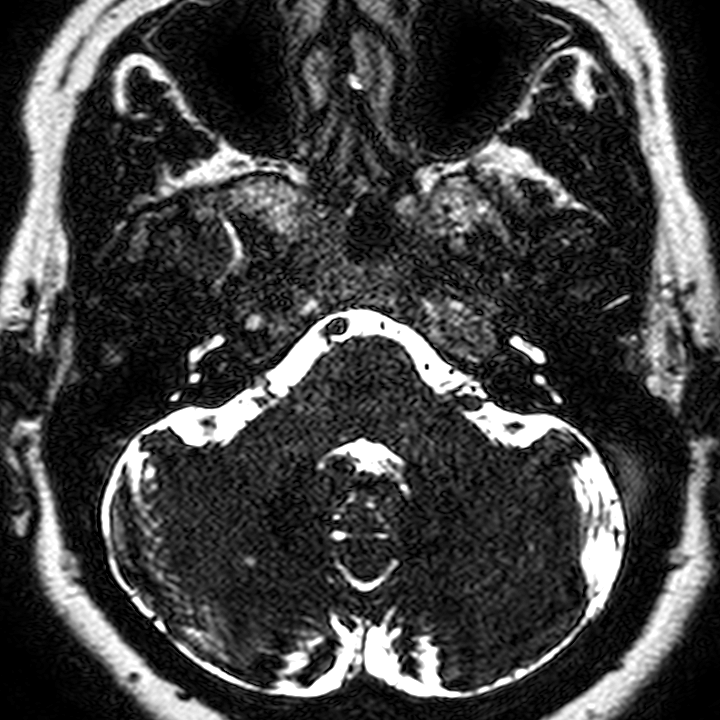
Axial 1.5 T MRI through the temporal bones and posterior fossa of a woman; standard radiological display.
Heavily T2-weighted, slice 29 of 67 (counted upward, 0.6 mm apart).
Findings:
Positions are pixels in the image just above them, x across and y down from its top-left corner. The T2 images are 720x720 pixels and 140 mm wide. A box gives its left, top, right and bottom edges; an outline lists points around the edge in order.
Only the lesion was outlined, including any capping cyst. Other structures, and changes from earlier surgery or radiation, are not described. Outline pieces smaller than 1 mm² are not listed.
On the patient's right side there is a vestibular schwannoma (acoustic neuroma): outline (215,350), (214,363), (227,377), (235,379), (240,384), (245,386), (253,386), (255,384), (255,380), (251,376), (249,369), (245,364), (232,357), (226,351), (223,351), (221,349). Longest in-plane diameter 10 mm, perpendicular width 4.2 mm. This slice clips the lower edge of the tumor.
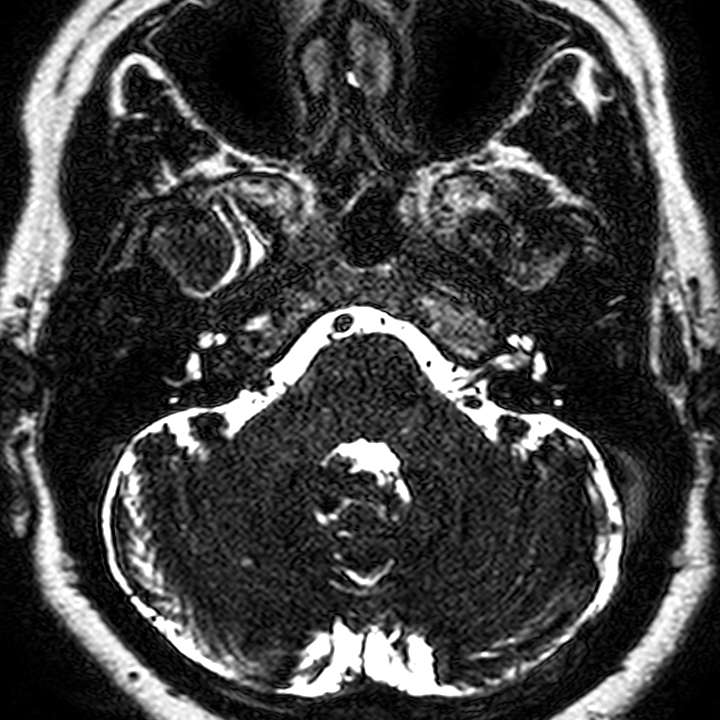
1.2 mm higher: slice 31/67.
Tumor: box (x1=206 y1=346 x2=270 y2=391). Longest in-plane diameter 14 mm, perpendicular width 6.9 mm. Its signal is lower than that of CSF on this sequence.
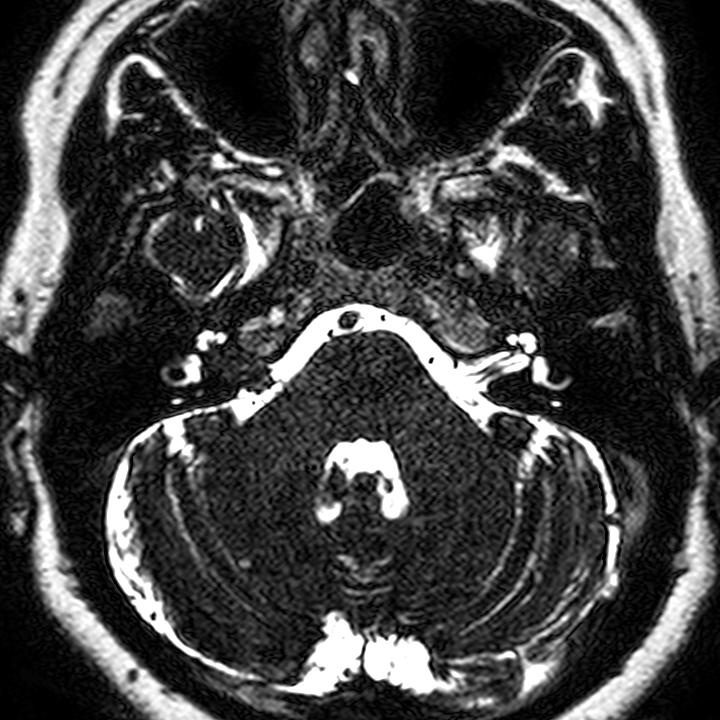
1.2 mm higher: slice 33/67.
Tumor: box (x1=204 y1=343 x2=273 y2=396). Longest in-plane diameter 15 mm, perpendicular width 9.8 mm.
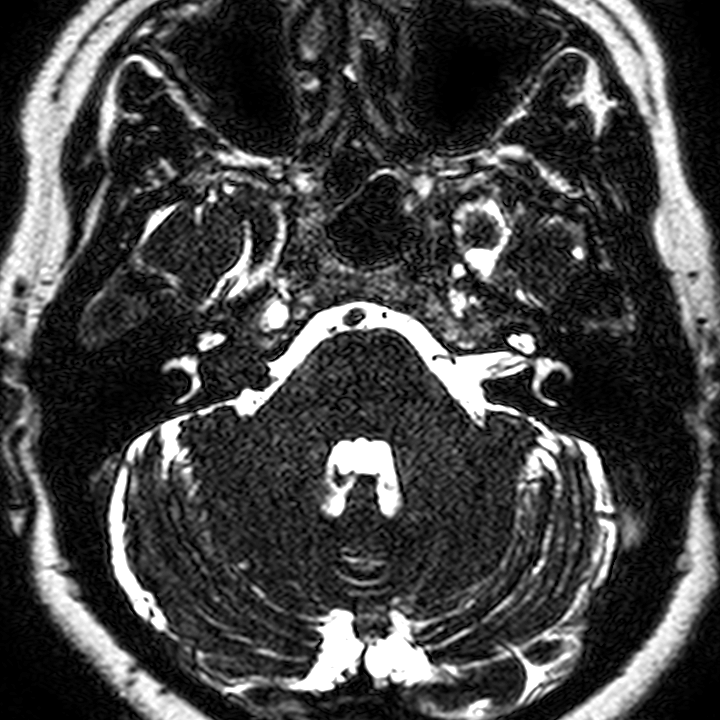
1.2 mm higher: slice 35/67.
Tumor: box (x1=203 y1=345 x2=269 y2=394). Longest in-plane diameter 14 mm, perpendicular width 9.5 mm. Compared with the bright fluid it appears gray.
Impression:
Right vestibular schwannoma (acoustic neuroma), 15 x 9.8 mm at its widest on T2, 7.8 mm craniocaudally; volume 0.48 cm³.